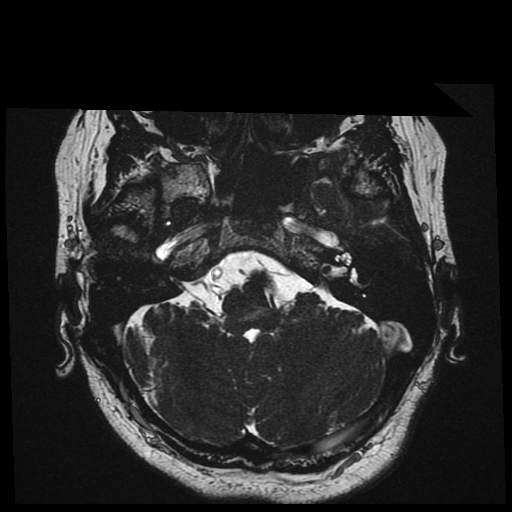
Axial 1.5 T MRI through the temporal bones and posterior fossa of a female patient; standard radiological display.
Heavily T2-weighted 3D FIESTA image, slice 29/64 from the bottom; slice spacing 0.5 mm.
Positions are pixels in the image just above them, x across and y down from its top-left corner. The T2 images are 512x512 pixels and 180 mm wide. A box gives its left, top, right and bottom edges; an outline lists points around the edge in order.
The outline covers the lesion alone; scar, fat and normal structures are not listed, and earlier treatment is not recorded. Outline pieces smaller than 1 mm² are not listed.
Vestibular schwannoma on the left, box left=323, top=265, right=332, bottom=275. Longest in-plane diameter 3.7 mm, perpendicular width 3.5 mm.
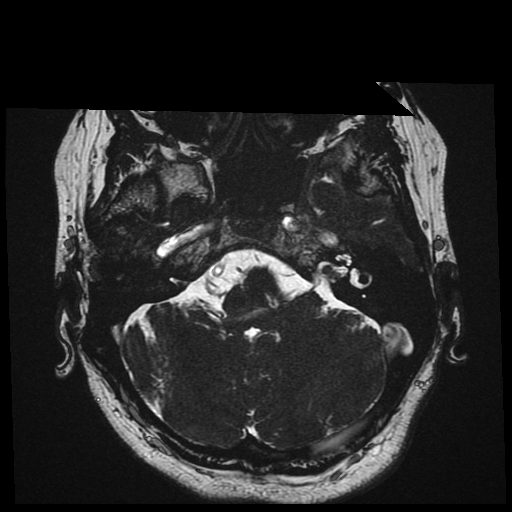
1 mm higher: slice 31/64.
Schwannoma, box left=322, top=266, right=342, bottom=280. Longest in-plane diameter 7.8 mm, perpendicular width 4.2 mm.
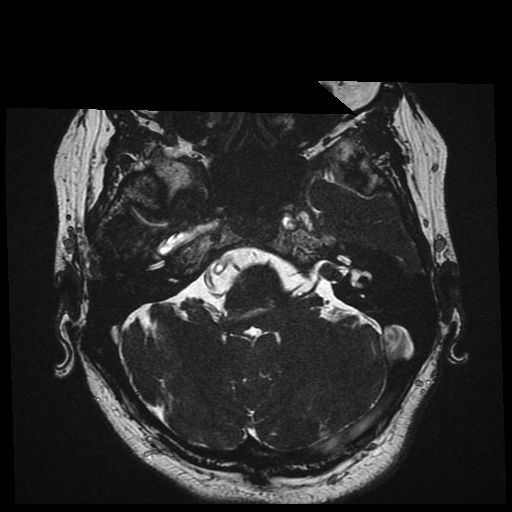
1 mm higher: slice 33/64.
Schwannoma, outline [319, 268], [319, 274], [321, 275], [322, 278], [326, 279], [327, 281], [340, 281], [340, 280], [342, 280], [342, 274], [336, 265], [330, 264], [330, 263], [325, 263], [324, 265], [321, 265], [321, 267]. Longest in-plane diameter 9.1 mm, perpendicular width 6.4 mm. It is darker than the cerebrospinal fluid.
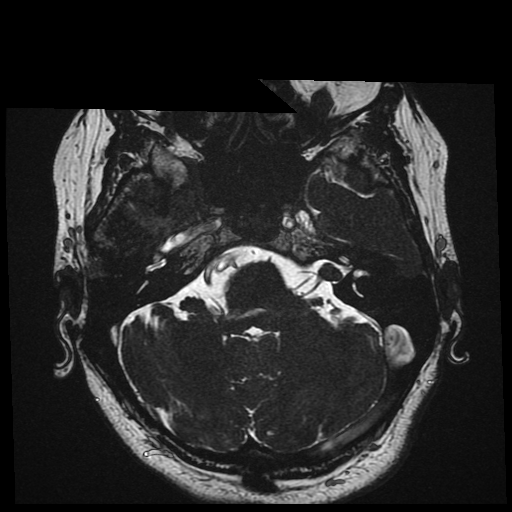
1 mm higher: slice 35/64.
Schwannoma, outline [319, 270], [319, 276], [324, 280], [327, 280], [330, 282], [336, 282], [336, 281], [340, 281], [342, 279], [342, 272], [331, 263], [325, 263], [322, 266], [322, 268]. Longest in-plane diameter 8.6 mm, perpendicular width 6.4 mm.
These levels pass through the lower part of a left vestibular schwannoma that spans 7.5 mm from bottom to top.